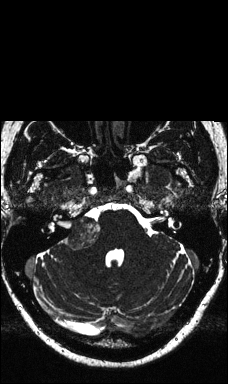
Axial 1.5 T MRI through the temporal bones and posterior fossa of a female patient; standard radiological display.
CISS, slice 23 of 48 (counted upward, 0.6 mm apart).
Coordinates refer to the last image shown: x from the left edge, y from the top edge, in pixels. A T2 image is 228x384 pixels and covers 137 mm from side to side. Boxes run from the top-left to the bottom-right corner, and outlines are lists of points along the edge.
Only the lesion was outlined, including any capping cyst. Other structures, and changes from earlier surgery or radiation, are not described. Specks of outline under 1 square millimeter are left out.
Right vestibular schwannoma: box [68, 217, 101, 252]. It measures 24 x 20 mm on this slice (longest diameter and the width at right angles to it). Compared with the bright fluid it appears gray.
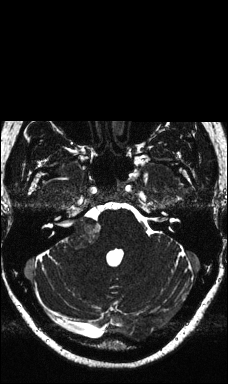
1.2 mm higher: slice 25/48.
Tumor: box [69, 217, 102, 251]. It measures 23 x 19 mm on this slice (longest diameter and the width at right angles to it).
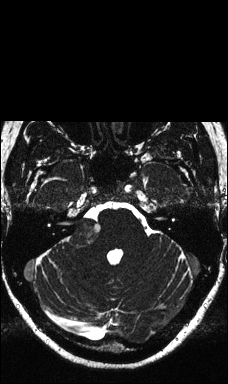
1.2 mm higher: slice 27/48.
Tumor: box [70, 217, 102, 247]. It measures 21 x 18 mm on this slice (longest diameter and the width at right angles to it). Compared with the bright fluid it appears gray.
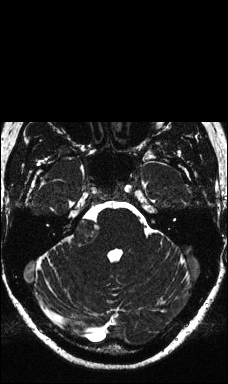
1.2 mm higher: slice 29/48.
Tumor: box [74, 219, 99, 247]. It measures 18 x 15 mm on this slice (longest diameter and the width at right angles to it). It is darker than the cerebrospinal fluid.
These levels pass through the middle part of a right vestibular schwannoma that spans 17 mm from bottom to top.